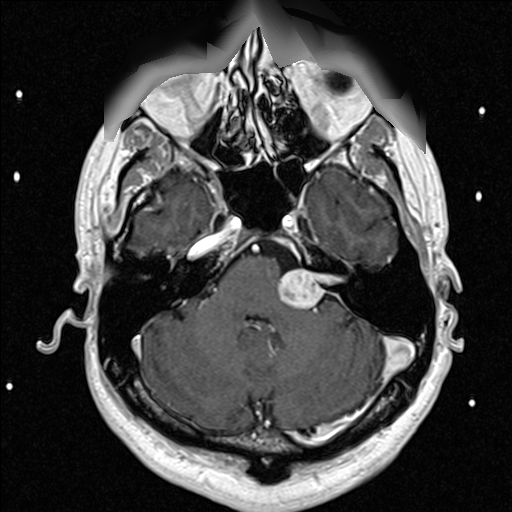
Stereotactic planning MRI (1.5 T), axial, 50-year-old man. Standard radiological display.
Slice 39 of 120, contrast-enhanced T1-weighted 3D gradient-echo (1.5 mm spacing, numbered from below).
FINDINGS:
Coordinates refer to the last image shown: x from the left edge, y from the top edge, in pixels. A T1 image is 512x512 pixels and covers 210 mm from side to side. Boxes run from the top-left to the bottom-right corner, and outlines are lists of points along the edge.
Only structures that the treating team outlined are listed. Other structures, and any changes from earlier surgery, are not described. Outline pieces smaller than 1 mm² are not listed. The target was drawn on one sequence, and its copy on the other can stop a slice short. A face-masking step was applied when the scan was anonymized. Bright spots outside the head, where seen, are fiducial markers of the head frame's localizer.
Left vestibular schwannoma: outline (342,279), (341,281), (332,284), (323,283), (321,285), (322,297), (314,306), (309,308), (295,307), (280,299), (278,289), (279,284), (283,276), (290,271), (305,270). It measures 27 x 17 mm on this slice (longest diameter and the width at right angles to it). The lesion enhances.
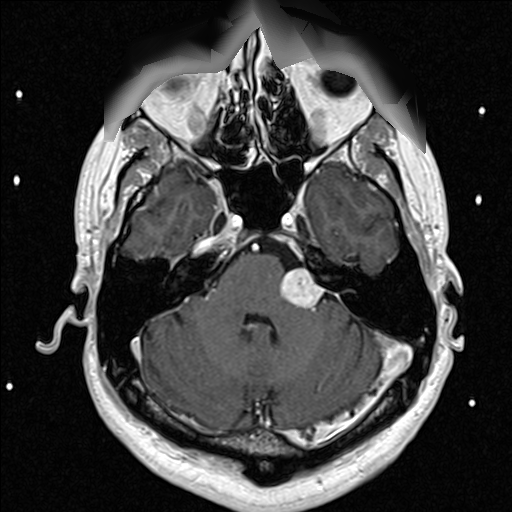
Next slice up, contrast-enhanced T1-weighted 3D gradient-echo (40 of 120).
The tumor on this image: outline (323,293), (315,305), (310,308), (297,306), (281,296), (281,284), (284,277), (289,272), (297,269), (306,269), (312,275), (315,284), (321,287). It measures 18 x 16 mm on this slice (longest diameter and the width at right angles to it). The lesion enhances fairly homogeneously.
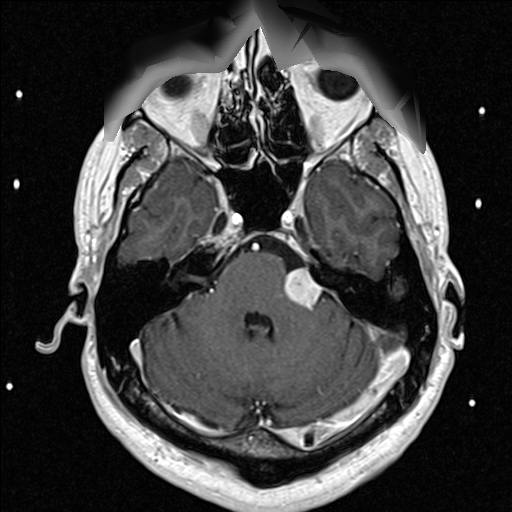
Next slice up, contrast-enhanced T1-weighted 3D gradient-echo (41 of 120).
The tumor on this image: outline (315,304), (309,306), (304,306), (292,300), (288,297), (284,287), (286,276), (290,273), (301,268), (307,269), (313,281), (322,287). It measures 16 x 13 mm on this slice (longest diameter and the width at right angles to it).
Impression:
These levels pass through the upper part of the tumor, which is 22 mm tall in all.